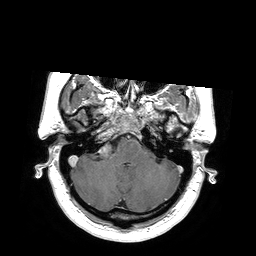
Routine clinical MRI of the inner ear region (axial, 1.5 T), female patient; right side of the patient on the left.
Post-gadolinium T1-weighted, slice 31 of 100 (counted upward, 2 mm apart).
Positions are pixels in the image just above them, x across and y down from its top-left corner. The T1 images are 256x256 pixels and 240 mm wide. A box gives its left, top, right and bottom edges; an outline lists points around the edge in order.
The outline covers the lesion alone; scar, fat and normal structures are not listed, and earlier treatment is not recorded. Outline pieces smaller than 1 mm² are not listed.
Vestibular schwannoma on the right, outline (x=109, y=143), (x=106, y=143), (x=98, y=151), (x=100, y=153), (x=101, y=159), (x=106, y=160), (x=109, y=157), (x=109, y=155), (x=111, y=154), (x=111, y=151), (x=113, y=150), (x=113, y=146). It measures 17 x 12 mm on this slice (longest diameter and the width at right angles to it). This slice clips the lower edge of the tumor.
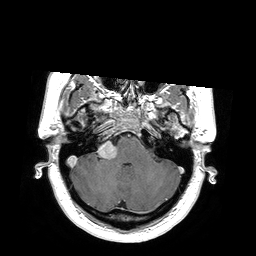
Slice 32 of 100, 2 mm higher.
Tumor: outline (x=107, y=141), (x=105, y=144), (x=101, y=145), (x=99, y=147), (x=98, y=154), (x=104, y=159), (x=114, y=159), (x=117, y=156), (x=118, y=148), (x=113, y=146), (x=113, y=144), (x=110, y=141). It measures 19 x 18 mm on this slice (longest diameter and the width at right angles to it). It enhances strongly and fairly evenly.
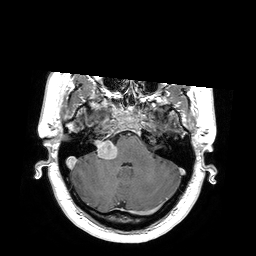
Slice 33 of 100, 2 mm higher.
Tumor: outline (x=94, y=140), (x=94, y=145), (x=97, y=146), (x=97, y=154), (x=99, y=158), (x=103, y=160), (x=112, y=160), (x=117, y=158), (x=118, y=155), (x=117, y=147), (x=114, y=146), (x=114, y=144), (x=110, y=140), (x=106, y=140), (x=104, y=142), (x=100, y=140). It measures 27 x 20 mm on this slice (longest diameter and the width at right angles to it). Enhancement is strong and mostly uniform.
Largest axial size 27 x 20 mm, craniocaudal extent 14 mm, volume 2.8 cm³ (from the T1 outlines on all slices).